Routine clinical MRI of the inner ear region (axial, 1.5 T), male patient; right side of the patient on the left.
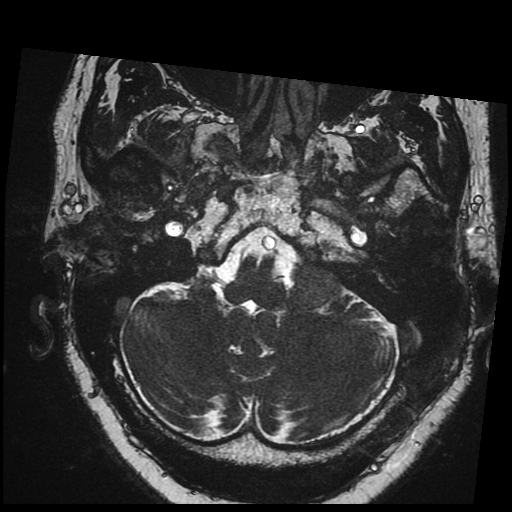
High-resolution T2-weighted (FIESTA) image, slice 19/64 from the bottom; slice spacing 0.5 mm.
Findings:
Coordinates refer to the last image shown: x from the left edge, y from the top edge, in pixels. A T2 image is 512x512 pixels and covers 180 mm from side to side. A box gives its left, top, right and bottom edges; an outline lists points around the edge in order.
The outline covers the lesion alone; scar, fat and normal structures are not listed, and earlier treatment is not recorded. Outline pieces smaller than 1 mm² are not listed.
Left acoustic neuroma (vestibular schwannoma): outline (289 308), (291 312), (309 312), (322 307), (329 300), (338 296), (339 279), (331 272), (321 270), (311 264), (300 264), (293 274), (294 285), (290 293). On this slice it is 20 mm along its longest axis and 17 mm across. Compared with the bright fluid it appears gray.
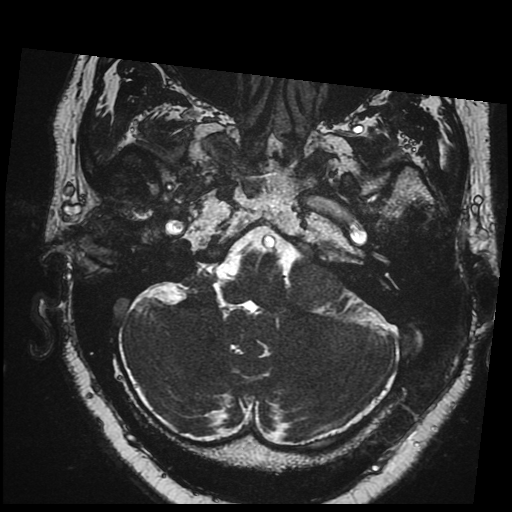
Slice 21 of 64.
Tumor: outline (338 277), (309 258), (295 262), (292 267), (291 283), (288 290), (289 307), (294 310), (314 309), (338 298), (343 289). On this slice it is 20 mm along its longest axis and 18 mm across. Its signal is lower than that of CSF on this sequence.
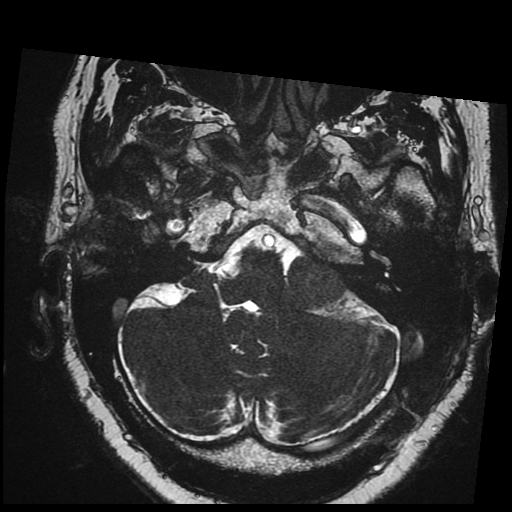
Slice 23 of 64.
Tumor: outline (281 302), (294 309), (316 310), (339 298), (345 292), (346 286), (341 276), (329 268), (321 266), (307 257), (296 257), (290 266), (290 274), (282 290). On this slice it is 24 mm along its longest axis and 20 mm across.
IMPRESSION:
These levels pass through the lower part of the tumor, which is 26 mm tall in all.